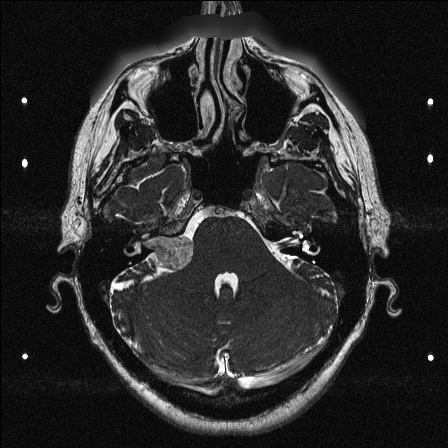
51-year-old female patient. Axial 1.5 T MRI through the skull base and posterior fossa, done to plan Gamma Knife treatment; right side of the patient on the left.
Heavily T2-weighted 3D CISS image, slice 37/80 from the bottom; slice spacing 1 mm.
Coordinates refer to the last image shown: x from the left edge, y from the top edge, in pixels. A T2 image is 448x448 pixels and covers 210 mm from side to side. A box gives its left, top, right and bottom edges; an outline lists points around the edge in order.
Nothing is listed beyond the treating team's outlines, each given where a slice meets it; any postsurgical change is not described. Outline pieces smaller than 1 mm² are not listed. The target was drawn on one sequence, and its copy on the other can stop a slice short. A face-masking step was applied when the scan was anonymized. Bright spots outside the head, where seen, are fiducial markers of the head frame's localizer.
On the patient's right side there is a vestibular schwannoma: box (x1=144 y1=236 x2=194 y2=270). Longest in-plane diameter 23 mm, perpendicular width 16 mm. Compared with the bright fluid it appears gray.
Right cochlea: box (x1=142 y1=233 x2=149 y2=238).
This level passes through the middle part of the tumor, which is 19 mm tall in all.
The shortest distance from the tumor to the cochlea, over all slices, is 1.3 mm.